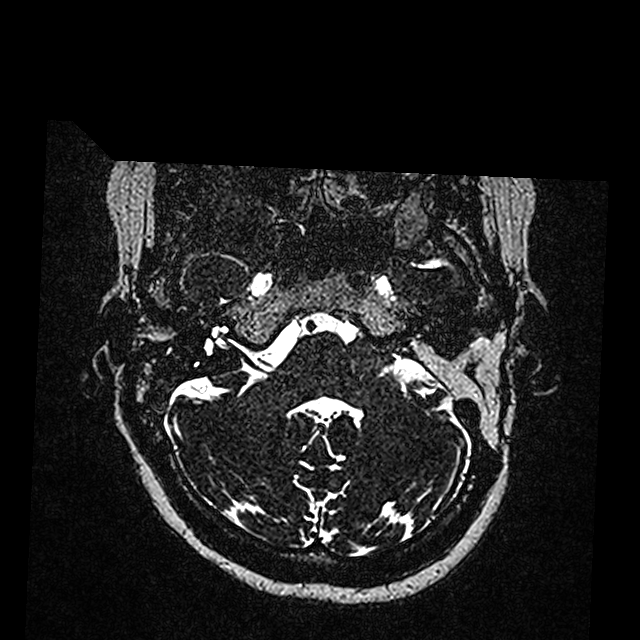
Routine MRI of the internal auditory meatuses and cerebellopontine angles, axial plane, 1.5 T, woman. The patient's left is on the viewer's right.
High-resolution T2-weighted (SPACE) image, slice 34/72 from the bottom; slice spacing 0.6 mm.
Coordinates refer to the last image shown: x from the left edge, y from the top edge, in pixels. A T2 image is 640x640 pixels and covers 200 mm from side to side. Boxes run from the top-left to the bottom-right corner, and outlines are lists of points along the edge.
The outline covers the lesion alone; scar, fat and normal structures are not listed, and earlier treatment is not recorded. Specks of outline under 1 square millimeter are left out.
Left acoustic neuroma (vestibular schwannoma): box {"left": 348, "top": 340, "right": 393, "bottom": 376}. It measures 15 x 12 mm on this slice (longest diameter and the width at right angles to it). Compared with the bright fluid it appears gray.
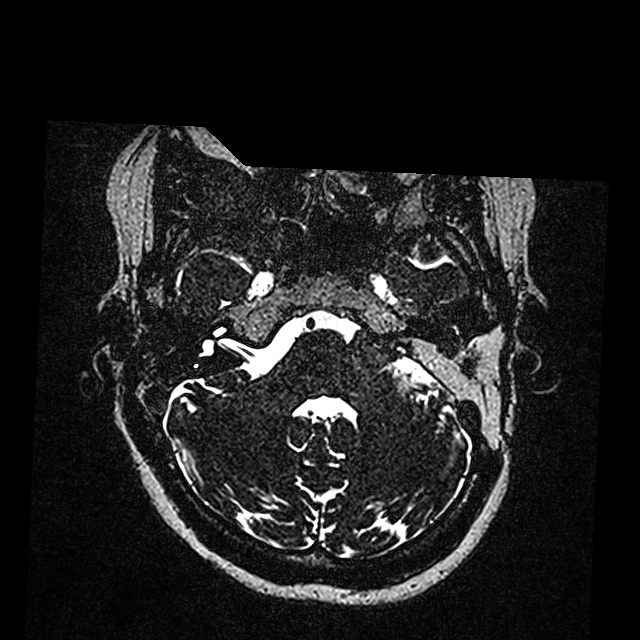
Slice 36 of 72, 1.2 mm higher.
The tumor on this image: box {"left": 350, "top": 330, "right": 398, "bottom": 376}. It measures 16 x 13 mm on this slice (longest diameter and the width at right angles to it).
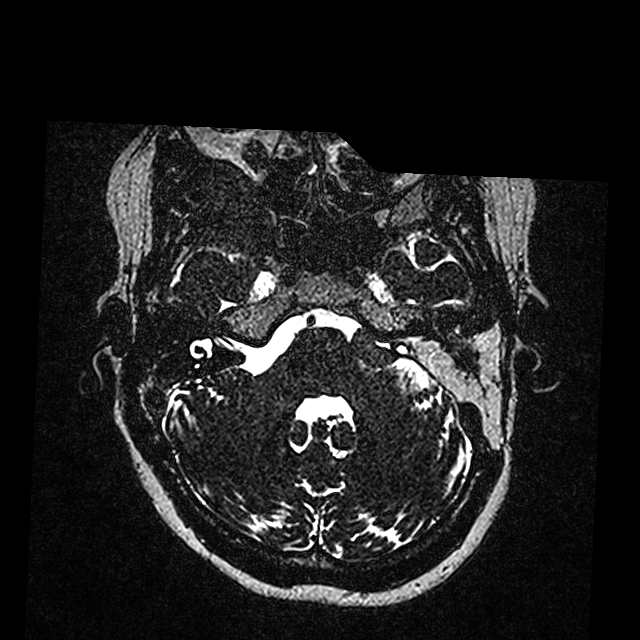
Slice 38 of 72, 1.2 mm higher.
The tumor on this image: box {"left": 351, "top": 330, "right": 397, "bottom": 368}. It measures 16 x 9.5 mm on this slice (longest diameter and the width at right angles to it). It is darker than the cerebrospinal fluid.
These levels pass through the middle part of a left acoustic neuroma (vestibular schwannoma) that spans 19 mm from bottom to top.